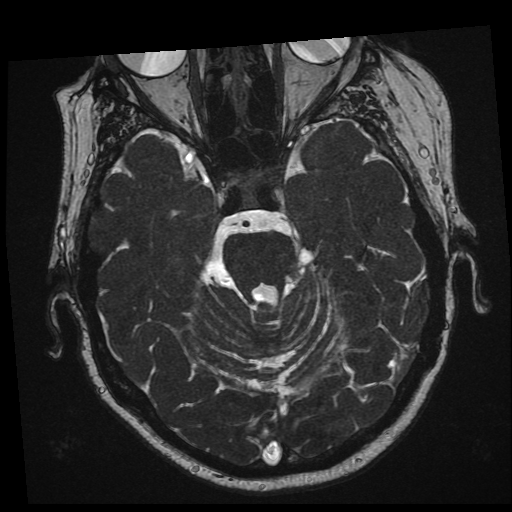
Axial MRI of the internal auditory canals at 1.5 T in a female patient, from routine clinical care. The patient's right is on the left of the image.
FIESTA image, slice 60/72 from the bottom; slice spacing 0.5 mm.
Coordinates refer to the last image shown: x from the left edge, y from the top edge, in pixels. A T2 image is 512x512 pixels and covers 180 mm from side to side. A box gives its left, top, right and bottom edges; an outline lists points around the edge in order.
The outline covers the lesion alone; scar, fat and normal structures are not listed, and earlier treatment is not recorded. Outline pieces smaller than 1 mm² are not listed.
There is a left-sided vestibular schwannoma, box x1=297, y1=247, x2=313, y2=267. On this slice it is 7.8 mm along its longest axis and 5.8 mm across.
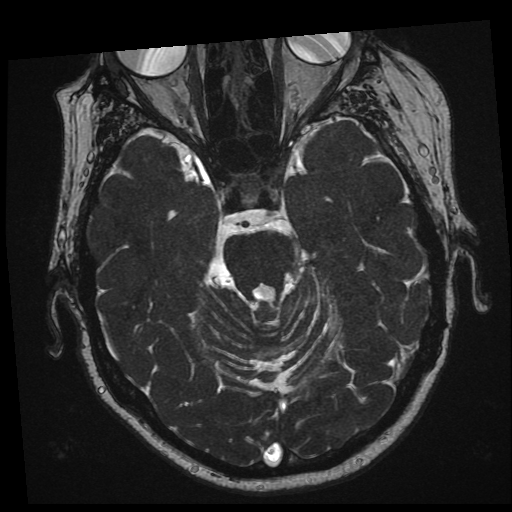
Slice 62 of 72, 1 mm higher.
The tumor on this image: box x1=301, y1=250, x2=309, y2=262. On this slice it is 4.8 mm along its longest axis and 3.8 mm across.
These levels pass through the upper part of the tumor, which is 18 mm tall in all.